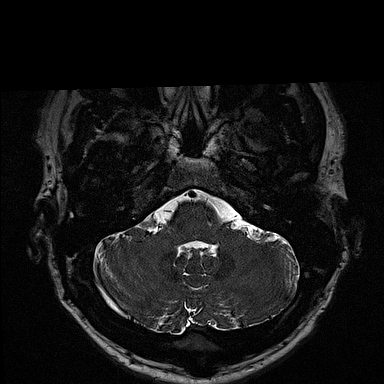
Axial 3 T MRI through the temporal bones and posterior fossa of a male patient; standard radiological display.
High-resolution T2-weighted (SPACE), slice 23 of 72 (counted upward, 0.5 mm apart).
FINDINGS:
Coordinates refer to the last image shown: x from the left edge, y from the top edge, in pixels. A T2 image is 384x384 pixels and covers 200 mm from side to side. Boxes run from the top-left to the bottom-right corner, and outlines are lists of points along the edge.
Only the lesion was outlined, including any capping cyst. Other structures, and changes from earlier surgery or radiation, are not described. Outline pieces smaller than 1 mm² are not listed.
On the patient's right side there is a vestibular schwannoma: outline [156, 218], [150, 218], [150, 220], [147, 221], [146, 223], [141, 223], [141, 227], [145, 228], [145, 230], [148, 230], [148, 228], [151, 228], [151, 227], [156, 227]. Longest in-plane diameter 9 mm, perpendicular width 5.7 mm. It is darker than the cerebrospinal fluid.
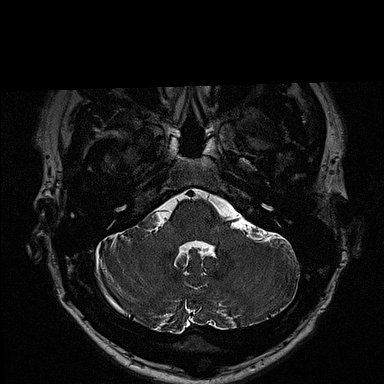
Slice 25 of 72, 1 mm higher.
Tumor: outline [159, 218], [156, 215], [155, 217], [149, 217], [146, 221], [140, 222], [137, 226], [142, 226], [143, 228], [153, 228], [156, 226], [156, 221], [159, 220]. Longest in-plane diameter 12 mm, perpendicular width 6 mm. Compared with the bright fluid it appears gray.
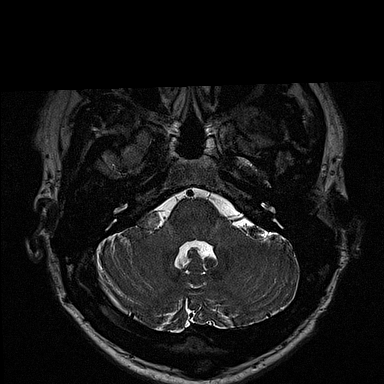
Slice 27 of 72, 1 mm higher.
Tumor: outline [158, 211], [154, 211], [154, 212], [151, 212], [150, 214], [145, 215], [142, 219], [140, 219], [137, 222], [137, 225], [139, 225], [139, 227], [141, 229], [152, 230], [159, 223], [160, 215], [159, 215]. Longest in-plane diameter 13 mm, perpendicular width 8.4 mm. Compared with the bright fluid it appears gray.
Impression:
These levels pass through the lower part of the tumor, which is 12 mm tall in all.